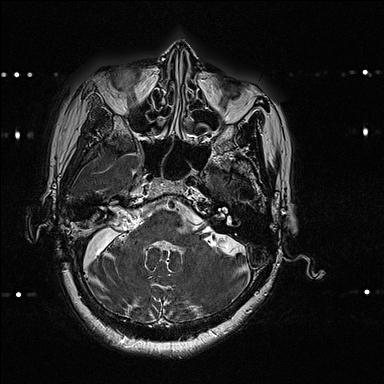
MRI through the posterior fossa, axial plane, 1.5 T. 67-year-old female patient; planning study for stereotactic radiosurgery. Anterior is up and the patient's left is on the viewer's right.
T2-weighted 3D turbo spin-echo image, slice 23/40 from the bottom; slice spacing 1.5 mm.
FINDINGS:
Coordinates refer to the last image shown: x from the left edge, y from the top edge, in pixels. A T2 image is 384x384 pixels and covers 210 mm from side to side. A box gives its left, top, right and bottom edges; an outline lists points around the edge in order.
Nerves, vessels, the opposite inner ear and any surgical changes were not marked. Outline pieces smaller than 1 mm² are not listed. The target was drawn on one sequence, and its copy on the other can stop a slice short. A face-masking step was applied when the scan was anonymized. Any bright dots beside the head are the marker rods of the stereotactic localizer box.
On the patient's right side there is a vestibular schwannoma (acoustic neuroma): box [109, 206, 141, 231]. On this slice it is 19 mm along its longest axis and 16 mm across.
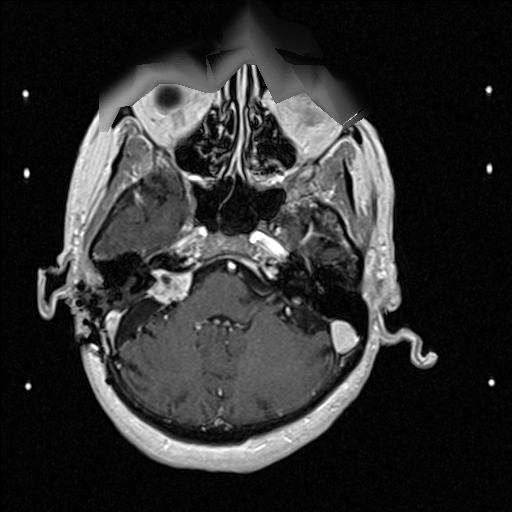
The matching contrast-enhanced T1-weighted 3D gradient-echo slice (40 of 120).
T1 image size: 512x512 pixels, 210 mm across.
Schwannoma, box [148, 269, 191, 302]. On this slice it is 19 mm along its longest axis and 16 mm across. The enhancement is patchy, and part of the lesion stays darker.
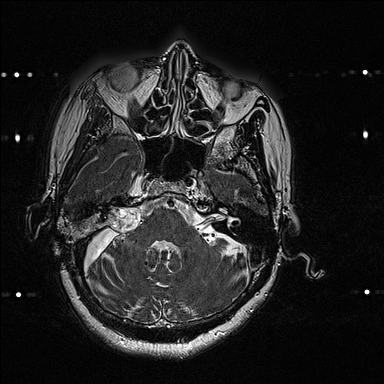
Next slice up, T2-weighted 3D turbo spin-echo (24 of 40).
Schwannoma, box [106, 206, 143, 233]. On this slice it is 21 mm along its longest axis and 15 mm across.
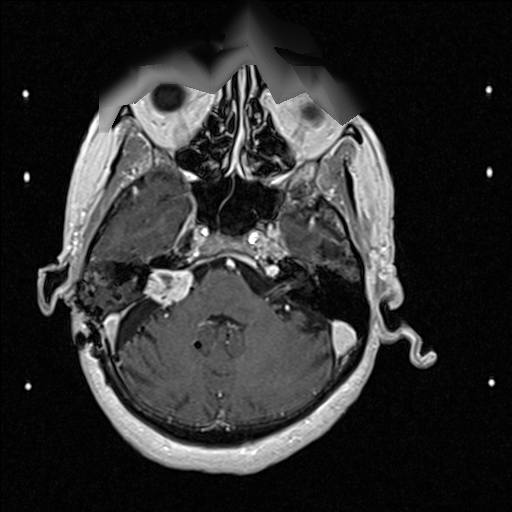
The matching contrast-enhanced T1-weighted 3D gradient-echo slice (41 of 120).
Schwannoma, box [144, 269, 193, 305]. On this slice it is 21 mm along its longest axis and 16 mm across. It enhances unevenly, with darker areas inside.
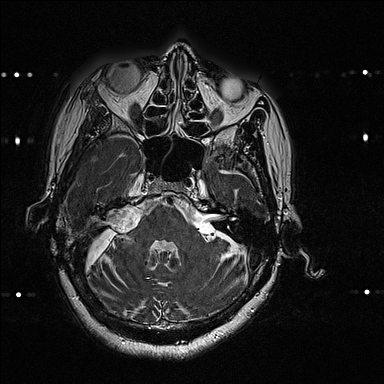
Next slice up, T2-weighted 3D turbo spin-echo (25 of 40).
Schwannoma, box [105, 204, 144, 233]. On this slice it is 22 mm along its longest axis and 15 mm across.
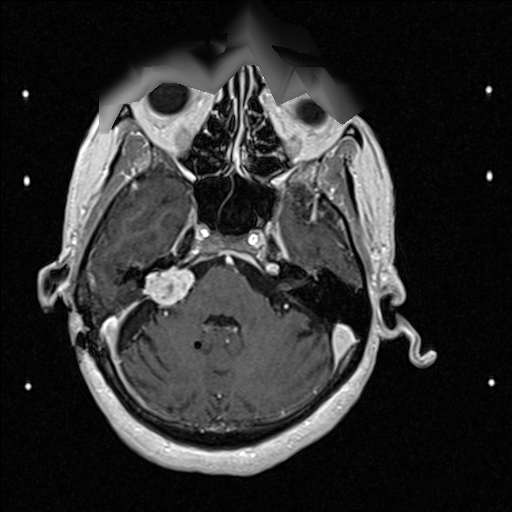
The matching contrast-enhanced T1-weighted 3D gradient-echo slice (42 of 120).
Schwannoma, box [143, 266, 195, 305]. On this slice it is 22 mm along its longest axis and 14 mm across. It enhances and is brighter than brain.
IMPRESSION:
Right vestibular schwannoma (acoustic neuroma), 22 x 14 mm at its widest on T1, 20 mm craniocaudally; volume 2.1 cm³.